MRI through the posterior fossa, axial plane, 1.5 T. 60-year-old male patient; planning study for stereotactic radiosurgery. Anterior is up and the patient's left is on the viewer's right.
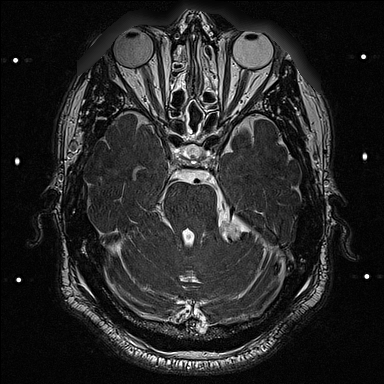
High-resolution T2-weighted image, slice 27/40 from the bottom; slice spacing 1.5 mm.
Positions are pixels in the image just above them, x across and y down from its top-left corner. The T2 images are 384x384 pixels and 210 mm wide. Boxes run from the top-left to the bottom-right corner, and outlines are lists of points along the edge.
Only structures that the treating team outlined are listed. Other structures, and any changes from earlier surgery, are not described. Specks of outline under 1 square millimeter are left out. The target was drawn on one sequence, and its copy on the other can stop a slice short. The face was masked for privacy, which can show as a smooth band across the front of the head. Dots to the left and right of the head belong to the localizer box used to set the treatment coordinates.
On the patient's left side there is a vestibular schwannoma (acoustic neuroma): box {"left": 220, "top": 221, "right": 239, "bottom": 240}. It measures 12 x 9.4 mm on this slice (longest diameter and the width at right angles to it).
This level passes through the upper part of a left vestibular schwannoma (acoustic neuroma) that spans 27 mm from bottom to top.